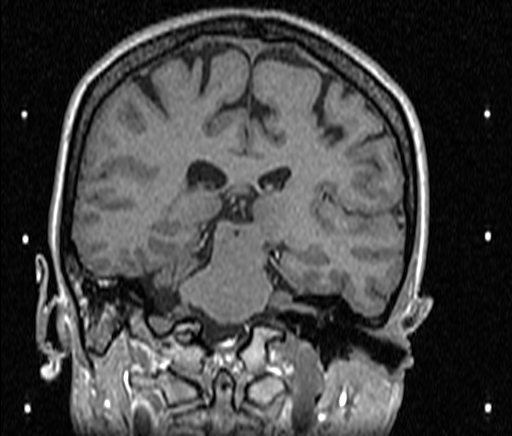
41-year-old female patient. Coronal views rebuilt from the axial 3D planning MRI (1.5 T), patient's right on the left.
Coronal view, T1-weighted.
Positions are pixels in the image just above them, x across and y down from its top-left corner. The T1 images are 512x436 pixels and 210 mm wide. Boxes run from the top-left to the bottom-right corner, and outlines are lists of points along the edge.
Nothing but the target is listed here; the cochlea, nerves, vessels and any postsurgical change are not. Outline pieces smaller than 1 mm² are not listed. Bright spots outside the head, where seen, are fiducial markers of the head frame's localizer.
Left acoustic neuroma (vestibular schwannoma): box x1=269, y1=291, x2=311, y2=313. It measures 17 mm from side to side and 9 mm from top to bottom in this plane.
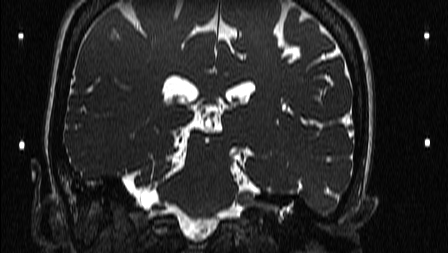
Heavily T2-weighted 3D CISS, same coronal plane.
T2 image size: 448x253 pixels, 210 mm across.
Schwannoma, box x1=235, y1=191, x2=272, y2=210. It measures 17 mm from side to side and 8.9 mm from top to bottom in this plane. Its signal is lower than that of CSF on this sequence.
From the outlines on all axial T1 slices, the tumor spans 17 mm from side to side, 12 mm from front to back and 10 mm from bottom to top; its volume is 0.71 cm³.